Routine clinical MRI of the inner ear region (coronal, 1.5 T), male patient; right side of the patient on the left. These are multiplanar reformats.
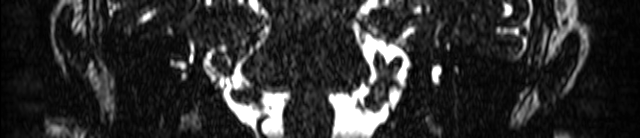
Slice 43 of 60, thin-slice T2-weighted (0.4 mm spacing, numbered from anterior to posterior).
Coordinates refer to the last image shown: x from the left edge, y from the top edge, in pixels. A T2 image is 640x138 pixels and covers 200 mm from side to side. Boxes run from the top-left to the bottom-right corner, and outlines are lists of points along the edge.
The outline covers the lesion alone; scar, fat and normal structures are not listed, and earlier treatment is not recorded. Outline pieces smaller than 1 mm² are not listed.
Left vestibular schwannoma (acoustic neuroma): outline (402,56), (396,56), (391,63), (380,66), (375,84), (371,85), (371,89), (365,97), (365,104), (368,108), (378,110), (387,104), (389,90), (399,86), (401,81), (395,79), (394,76), (399,74), (403,63). Longest in-plane diameter 19 mm, perpendicular width 8.3 mm. Compared with the bright fluid it appears gray.
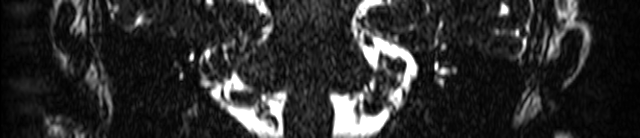
Slice 46 of 60.
Tumor: outline (404,59), (396,59), (384,65), (383,74), (377,75), (377,85), (370,90), (368,95), (364,95), (364,104), (373,110), (379,110), (379,108), (389,104), (390,90), (392,88), (401,87), (401,80), (397,76), (406,68). Longest in-plane diameter 19 mm, perpendicular width 9.2 mm.
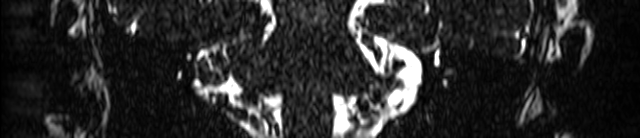
Slice 49 of 60.
Tumor: outline (402,59), (393,61), (391,73), (376,74), (376,77), (383,77), (385,81), (373,85), (372,93), (366,95), (367,104), (377,103), (380,107), (384,106), (391,94), (390,90), (401,87), (396,74), (404,67). Longest in-plane diameter 18 mm, perpendicular width 8.6 mm.
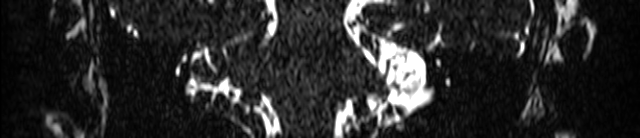
Slice 52 of 60.
Tumor: 2 parts, box (x1=375 y1=84 x2=388 y2=96); box (x1=379 y1=74 x2=384 y2=77).
The tumor is at its largest in this plane on slice 43: 19 x 8.3 mm. Over all slices it spans 15 mm from front to back, with a volume of 0.65 cm³.